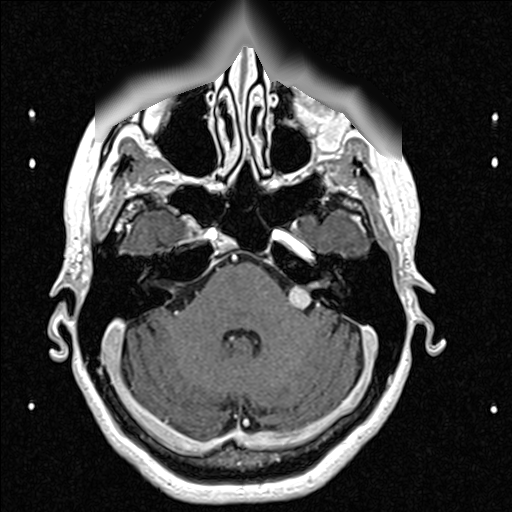
MRI through the posterior fossa, axial plane, 1.5 T. 63-year-old woman; planning study for stereotactic radiosurgery. Anterior is up and the patient's left is on the viewer's right.
T1-weighted with contrast image, slice 42/160 from the bottom; slice spacing 1 mm.
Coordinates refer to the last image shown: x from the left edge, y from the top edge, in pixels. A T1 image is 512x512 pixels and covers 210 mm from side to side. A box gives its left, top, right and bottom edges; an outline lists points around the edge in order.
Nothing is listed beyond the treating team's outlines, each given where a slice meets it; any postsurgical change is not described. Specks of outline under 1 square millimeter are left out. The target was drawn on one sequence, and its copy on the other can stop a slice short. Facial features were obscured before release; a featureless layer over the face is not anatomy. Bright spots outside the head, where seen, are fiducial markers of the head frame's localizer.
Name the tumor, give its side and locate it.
On the patient's left side there is a vestibular schwannoma (acoustic neuroma): 2 parts, box [288, 286, 312, 309]; box [309, 282, 319, 288]. The lesion enhances fairly homogeneously.
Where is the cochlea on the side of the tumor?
Cochlea on the left, box [321, 271, 333, 280].
This level passes through the lower part of a left vestibular schwannoma (acoustic neuroma) that spans 10 mm from bottom to top.
At their closest over all slices, the outlines of the tumor and the cochlea are 2.9 mm apart.